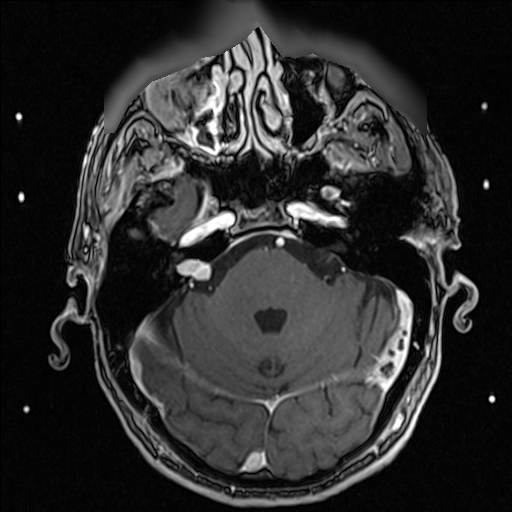
MRI through the posterior fossa, axial plane, 3 T. 75-year-old male patient; planning study for stereotactic radiosurgery. Anterior is up and the patient's left is on the viewer's right.
Slice 37 of 120, contrast-enhanced T1-weighted (1.5 mm spacing, numbered from below).
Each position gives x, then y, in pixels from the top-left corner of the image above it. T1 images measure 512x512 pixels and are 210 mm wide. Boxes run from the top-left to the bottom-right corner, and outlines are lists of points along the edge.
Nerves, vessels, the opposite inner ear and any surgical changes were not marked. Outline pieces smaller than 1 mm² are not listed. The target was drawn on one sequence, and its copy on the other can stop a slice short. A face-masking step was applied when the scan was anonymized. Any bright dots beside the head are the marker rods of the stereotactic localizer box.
Vestibular schwannoma on the right, box x1=176, y1=259, x2=211, y2=281. Longest in-plane diameter 15 mm, perpendicular width 8 mm. The lesion enhances fairly homogeneously.
Cochlea on the right, box x1=173, y1=253, x2=182, y2=259.
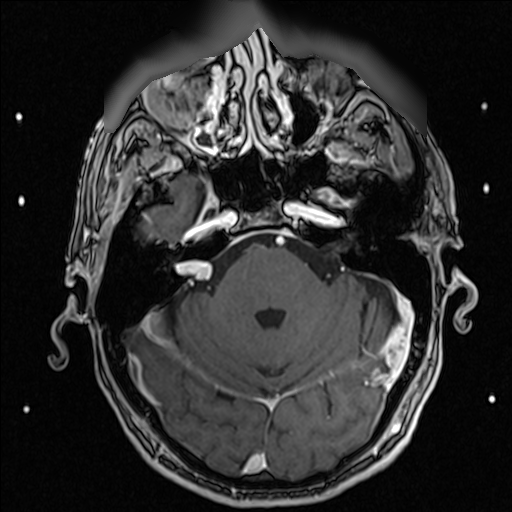
Next slice up, contrast-enhanced T1-weighted (38 of 120).
Schwannoma, box x1=174, y1=260, x2=213, y2=280. Longest in-plane diameter 16 mm, perpendicular width 8.1 mm.
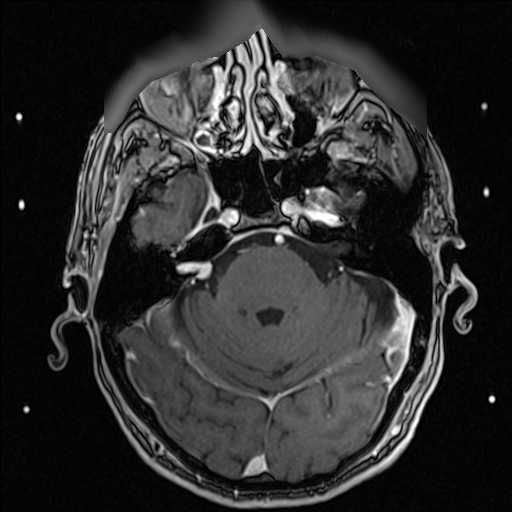
Next slice up, contrast-enhanced T1-weighted (39 of 120).
Schwannoma, box x1=176, y1=262, x2=212, y2=280. Longest in-plane diameter 15 mm, perpendicular width 7.4 mm.
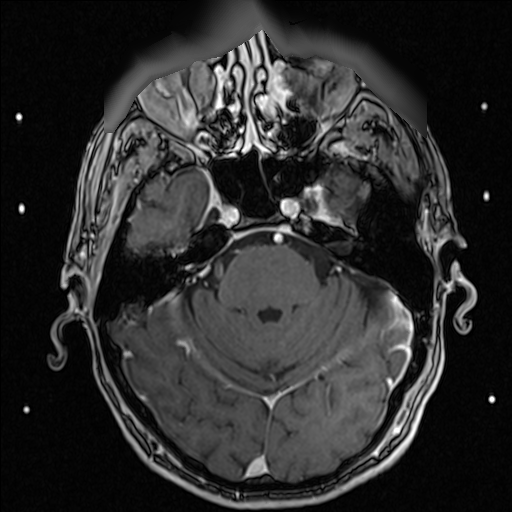
Next slice up, contrast-enhanced T1-weighted (40 of 120).
Schwannoma, 2 parts, box x1=201, y1=268, x2=209, y2=277; box x1=185, y1=264, x2=194, y2=270. It is bright after contrast. This is the highest slice with a tumor outline.
Right vestibular schwannoma, 16 x 8.1 mm at its widest on T1, 9 mm craniocaudally; volume 0.60 cm³.
At their closest over all slices, the outlines of the tumor and the cochlea are 1.3 mm apart.